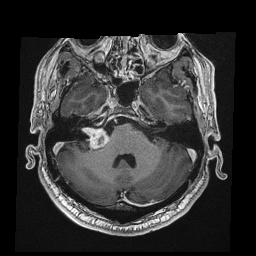
Axial 1.5 T MRI through the temporal bones and posterior fossa of a man; standard radiological display.
Contrast-enhanced T1-weighted, slice 31 of 116 (counted upward, 1.5 mm apart).
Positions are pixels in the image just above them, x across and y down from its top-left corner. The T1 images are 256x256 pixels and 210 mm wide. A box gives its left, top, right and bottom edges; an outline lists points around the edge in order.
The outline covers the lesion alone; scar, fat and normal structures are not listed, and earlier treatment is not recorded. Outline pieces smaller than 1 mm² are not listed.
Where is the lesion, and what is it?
On the patient's right side there is a vestibular schwannoma (acoustic neuroma): outline (81 129), (83 132), (85 132), (87 135), (90 136), (89 147), (92 150), (98 150), (98 149), (104 147), (110 141), (109 135), (103 128), (96 129), (93 127), (85 127), (85 128). It measures 26 x 20 mm on this slice (longest diameter and the width at right angles to it). It enhances and is brighter than brain.
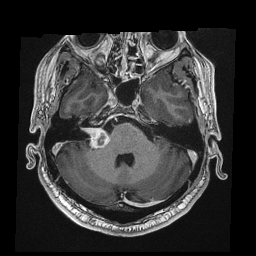
Slice 32 of 116.
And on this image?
The tumor on this image: outline (81 127), (81 130), (83 130), (84 132), (86 132), (87 134), (90 135), (90 147), (92 149), (98 150), (100 148), (105 147), (110 142), (109 134), (104 129), (102 129), (102 128), (82 128). It measures 27 x 19 mm on this slice (longest diameter and the width at right angles to it). The enhancement is patchy, and part of the lesion stays darker.
Right vestibular schwannoma (acoustic neuroma), 27 x 19 mm at its widest on T1, 18 mm craniocaudally; volume 2.9 cm³.